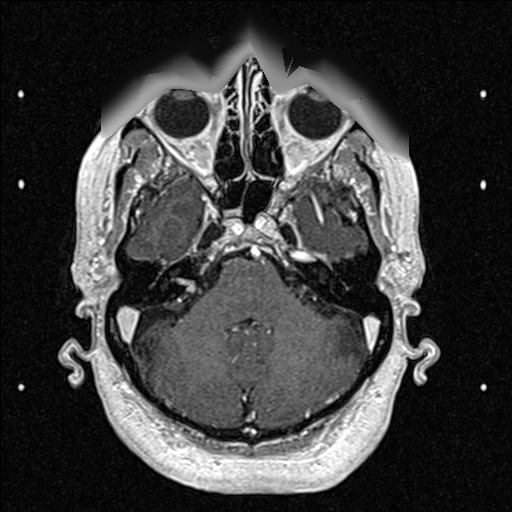
70-year-old woman. Axial 1.5 T MRI through the skull base and posterior fossa, done to plan Gamma Knife treatment; right side of the patient on the left.
Slice 46 of 160, T1-weighted with contrast (1 mm spacing, numbered from below).
Findings:
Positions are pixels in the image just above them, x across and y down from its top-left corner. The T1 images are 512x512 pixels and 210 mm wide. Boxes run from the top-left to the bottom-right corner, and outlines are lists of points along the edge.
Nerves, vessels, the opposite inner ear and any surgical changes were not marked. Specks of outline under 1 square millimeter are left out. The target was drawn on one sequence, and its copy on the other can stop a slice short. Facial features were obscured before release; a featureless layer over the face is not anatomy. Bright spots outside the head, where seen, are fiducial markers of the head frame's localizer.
Right vestibular schwannoma: outline (196,290), (193,293), (186,290), (187,286), (179,284), (176,280), (176,279), (182,278), (194,281), (196,288). Longest in-plane diameter 9.4 mm, perpendicular width 4.9 mm. It enhances and is brighter than brain. This slice clips the lower edge of the tumor.
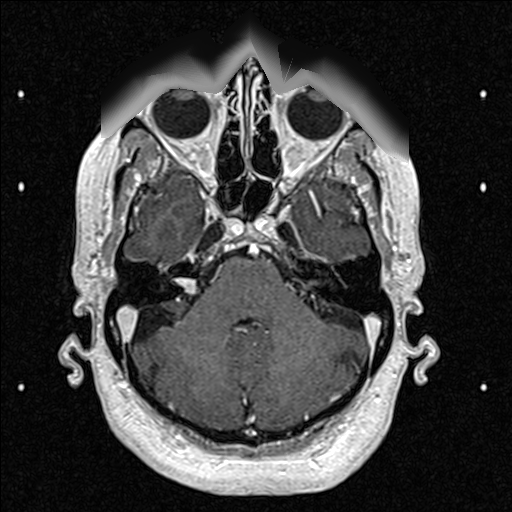
Slice 47 of 160, T1-weighted with contrast.
The tumor on this image: box (x1=176 y1=277 x2=196 y2=295). Longest in-plane diameter 10 mm, perpendicular width 6.5 mm. It enhances strongly and fairly evenly.
Summary:
Right vestibular schwannoma, 10 x 6.5 mm at its widest on T1, 6 mm craniocaudally; volume 0.21 cm³.